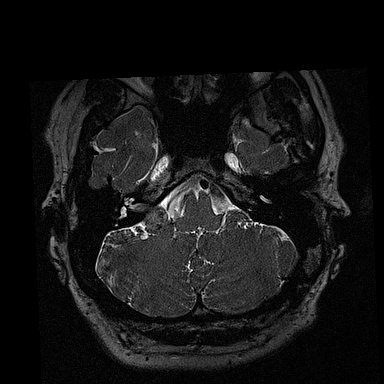
Axial MRI of the internal auditory canals at 3 T in a man, from routine clinical care. The patient's right is on the left of the image.
T2-weighted 3D SPACE, slice 25 of 60 (counted upward, 0.5 mm apart).
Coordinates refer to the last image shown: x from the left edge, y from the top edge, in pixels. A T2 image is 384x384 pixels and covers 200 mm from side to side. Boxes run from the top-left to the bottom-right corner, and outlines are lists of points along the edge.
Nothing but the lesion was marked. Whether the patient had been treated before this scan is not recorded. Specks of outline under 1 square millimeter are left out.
There is a right-sided vestibular schwannoma, outline [129, 207], [129, 209], [133, 212], [146, 211], [143, 224], [145, 225], [145, 230], [147, 233], [151, 233], [152, 231], [160, 228], [168, 219], [168, 215], [165, 213], [164, 208], [160, 206], [151, 206], [150, 204], [140, 203], [131, 205]. Longest in-plane diameter 21 mm, perpendicular width 15 mm. Compared with the bright fluid it appears gray.
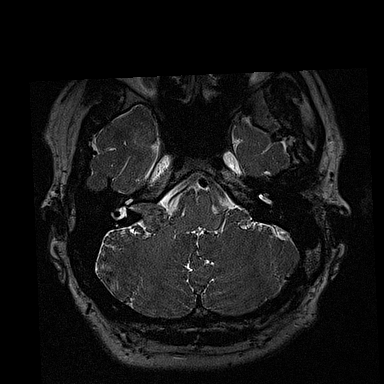
Slice 27 of 60, 1 mm higher.
The tumor on this image: box left=129, top=203, right=169, bottom=233. Longest in-plane diameter 22 mm, perpendicular width 16 mm.
These levels pass through the lower part of a right vestibular schwannoma that spans 16 mm from bottom to top.